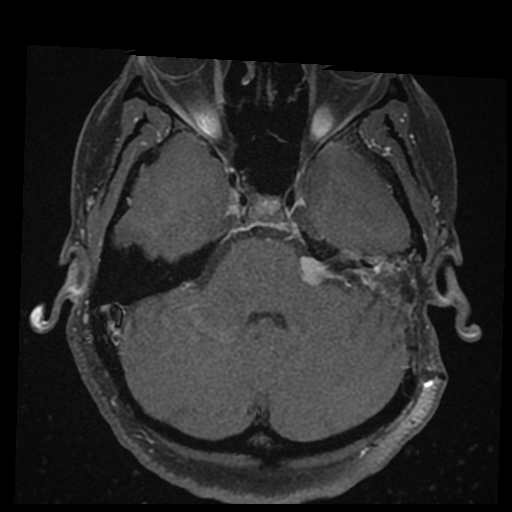
Routine MRI of the internal auditory meatuses and cerebellopontine angles, axial plane, 1.5 T, woman. The patient's left is on the viewer's right.
Slice 10 of 17, post-gadolinium T1-weighted (2.5 mm spacing, numbered from below).
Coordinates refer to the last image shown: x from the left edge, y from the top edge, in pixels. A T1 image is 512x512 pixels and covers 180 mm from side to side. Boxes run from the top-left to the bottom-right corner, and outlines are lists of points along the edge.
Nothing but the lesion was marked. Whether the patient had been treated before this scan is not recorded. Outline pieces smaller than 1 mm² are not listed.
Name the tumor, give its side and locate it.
Left vestibular schwannoma: outline (x=300, y=259), (x=300, y=264), (x=302, y=266), (x=302, y=277), (x=306, y=283), (x=310, y=283), (x=311, y=285), (x=320, y=285), (x=324, y=279), (x=333, y=278), (x=333, y=274), (x=330, y=273), (x=326, y=269), (x=326, y=267), (x=324, y=267), (x=317, y=259), (x=311, y=258), (x=311, y=257), (x=302, y=257). It measures 13 x 9.2 mm on this slice (longest diameter and the width at right angles to it). The lesion enhances fairly homogeneously.
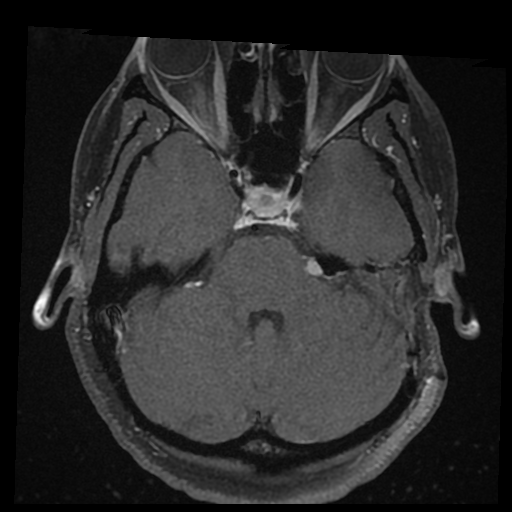
Slice 11 of 17, 2.5 mm higher.
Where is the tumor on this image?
The tumor on this image: box x1=305, y1=258, x2=322, y2=275. It measures 7.3 x 5.5 mm on this slice (longest diameter and the width at right angles to it). It enhances and is brighter than brain.
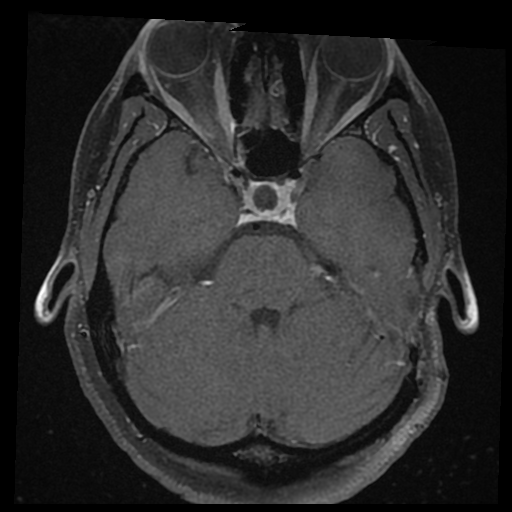
Slice 12 of 17, 2.5 mm higher.
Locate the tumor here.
The tumor on this image: box x1=311, y1=266, x2=323, y2=276. It measures 5.2 x 3.6 mm on this slice (longest diameter and the width at right angles to it). This slice clips the upper edge of the tumor.
These levels pass through the upper part of the tumor, which is 15 mm tall in all.